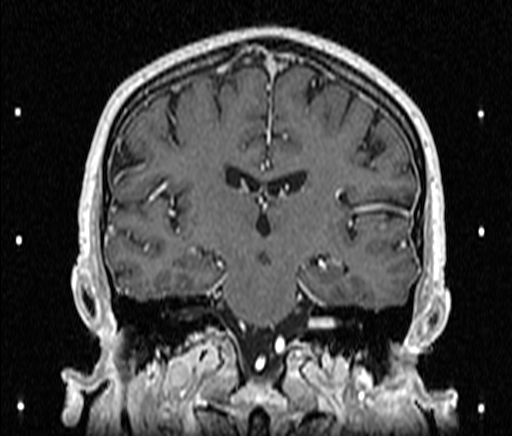
Coronal reformats of a 1.5 T MRI of the head in a 68-year-old man, acquired in the axial plane for Gamma Knife radiosurgery planning. The head is up and the patient's right is on the left of the image.
Contrast-enhanced T1-weighted, coronal plane.
Findings:
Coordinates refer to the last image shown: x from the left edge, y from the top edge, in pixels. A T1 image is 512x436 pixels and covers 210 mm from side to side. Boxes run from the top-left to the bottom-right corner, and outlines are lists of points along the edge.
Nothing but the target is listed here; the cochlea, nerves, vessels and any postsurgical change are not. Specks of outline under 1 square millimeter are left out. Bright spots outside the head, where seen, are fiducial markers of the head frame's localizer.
There is a left-sided vestibular schwannoma (acoustic neuroma), box [308, 317, 336, 328]. It measures 11 mm from side to side and 4.5 mm from top to bottom in this plane. It enhances strongly and fairly evenly.
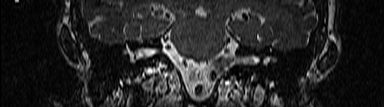
Thin-slice T2-weighted TSE, same coronal plane.
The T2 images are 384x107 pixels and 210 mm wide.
The tumor on this image: box [234, 57, 255, 65]. It measures 11 mm from side to side and 4.4 mm from top to bottom in this plane. Compared with the bright fluid it appears gray.
IMPRESSION:
From the outlines on all axial T1 slices, the tumor spans 12 mm from side to side, 9 mm from front to back and 7.5 mm from bottom to top; its volume is 0.28 cm³.